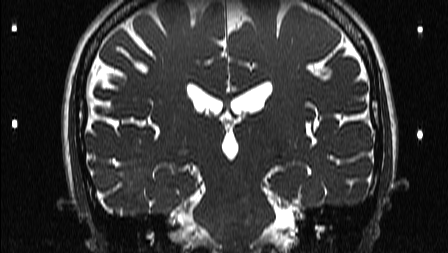
Coronal reformats of a 1.5 T MRI of the head in a 54-year-old female patient, acquired in the axial plane for Gamma Knife radiosurgery planning. The head is up and the patient's right is on the left of the image.
Thin-slice T2-weighted CISS, coronal plane.
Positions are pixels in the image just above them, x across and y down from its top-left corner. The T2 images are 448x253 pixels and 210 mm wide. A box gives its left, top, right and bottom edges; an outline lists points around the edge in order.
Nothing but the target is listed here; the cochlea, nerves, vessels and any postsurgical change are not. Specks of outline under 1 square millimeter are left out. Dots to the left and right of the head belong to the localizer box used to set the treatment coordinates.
Right vestibular schwannoma: box {"left": 169, "top": 223, "right": 197, "bottom": 244}. Transverse 13 mm, craniocaudal 9.8 mm in this plane.
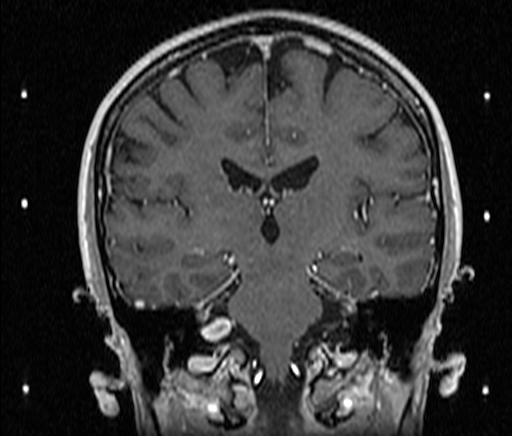
Post-gadolinium T1-weighted, same coronal plane.
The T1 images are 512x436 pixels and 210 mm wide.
Schwannoma, box {"left": 201, "top": 317, "right": 232, "bottom": 342}. Transverse 13 mm, craniocaudal 10 mm in this plane. It enhances and is brighter than brain.
Overall extent on T1: 13 mm transverse, 11 mm anteroposterior, 10 mm craniocaudal. Volume 0.64 cm³.